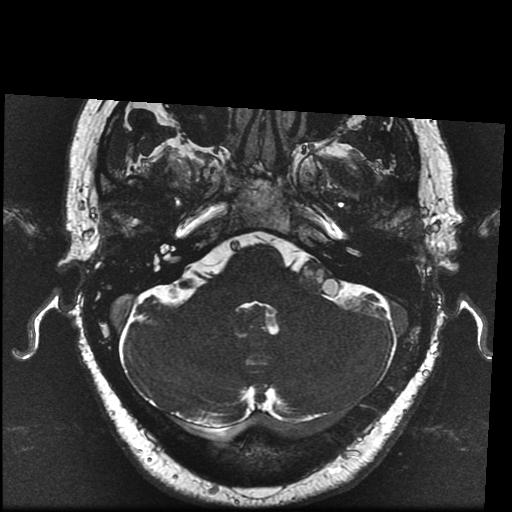
Axial MRI of the internal auditory canals at 1.5 T in a woman, from routine clinical care. The patient's right is on the left of the image.
High-resolution T2-weighted (FIESTA) image, slice 20/64 from the bottom; slice spacing 0.5 mm.
Findings:
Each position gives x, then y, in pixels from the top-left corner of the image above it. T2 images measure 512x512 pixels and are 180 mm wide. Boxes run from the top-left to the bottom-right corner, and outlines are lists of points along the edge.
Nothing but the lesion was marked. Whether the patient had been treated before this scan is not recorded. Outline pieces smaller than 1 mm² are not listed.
On the patient's left side there is a vestibular schwannoma (acoustic neuroma): box {"left": 299, "top": 259, "right": 341, "bottom": 297}. Longest in-plane diameter 17 mm, perpendicular width 11 mm.
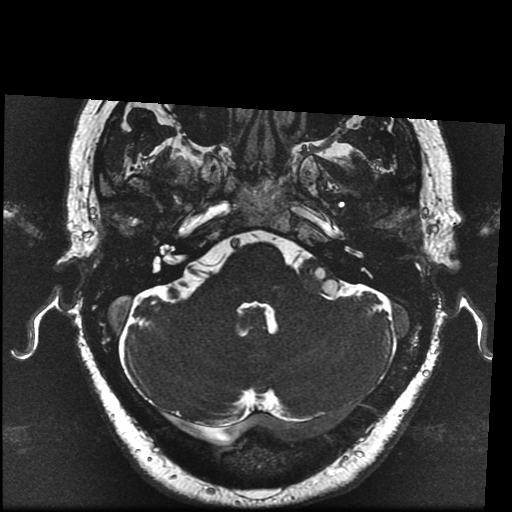
1 mm higher: slice 22/64.
Schwannoma, box {"left": 299, "top": 258, "right": 340, "bottom": 296}. Longest in-plane diameter 17 mm, perpendicular width 11 mm.
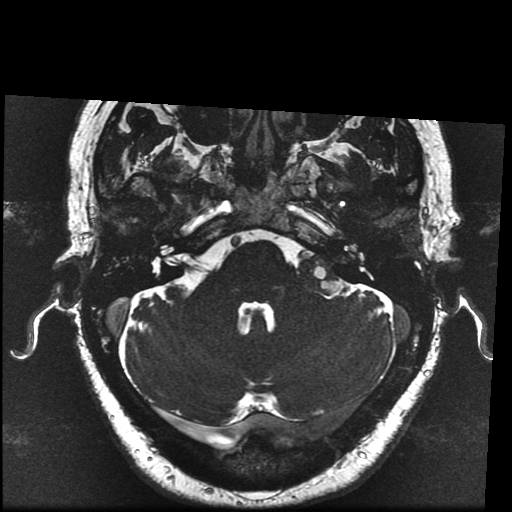
1 mm higher: slice 24/64.
Schwannoma, box {"left": 298, "top": 254, "right": 340, "bottom": 297}. Longest in-plane diameter 17 mm, perpendicular width 12 mm.
Summary:
These levels pass through the lower part of a left vestibular schwannoma (acoustic neuroma) that spans 22 mm from bottom to top.